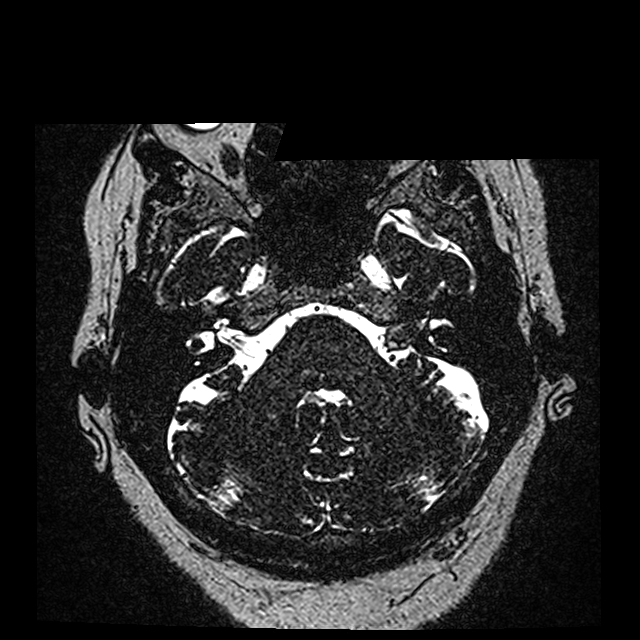
Axial MRI of the internal auditory canals at 1.5 T in a female patient, from routine clinical care. The patient's right is on the left of the image. The slices are somewhat oblique; heights and depths follow the stack.
T2-weighted 3D SPACE, slice 33 of 72 (counted upward, 0.6 mm apart).
FINDINGS:
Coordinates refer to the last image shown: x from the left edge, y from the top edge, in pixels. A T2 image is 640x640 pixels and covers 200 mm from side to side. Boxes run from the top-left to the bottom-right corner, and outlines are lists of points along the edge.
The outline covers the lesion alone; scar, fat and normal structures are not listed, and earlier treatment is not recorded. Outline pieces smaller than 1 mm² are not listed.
Vestibular schwannoma on the left, outline (419, 321), (414, 319), (408, 322), (399, 323), (391, 328), (388, 328), (385, 337), (385, 350), (389, 353), (396, 353), (408, 347), (409, 344), (412, 343), (420, 334), (421, 324), (419, 323). It measures 14 x 8.5 mm on this slice (longest diameter and the width at right angles to it). Compared with the bright fluid it appears gray.
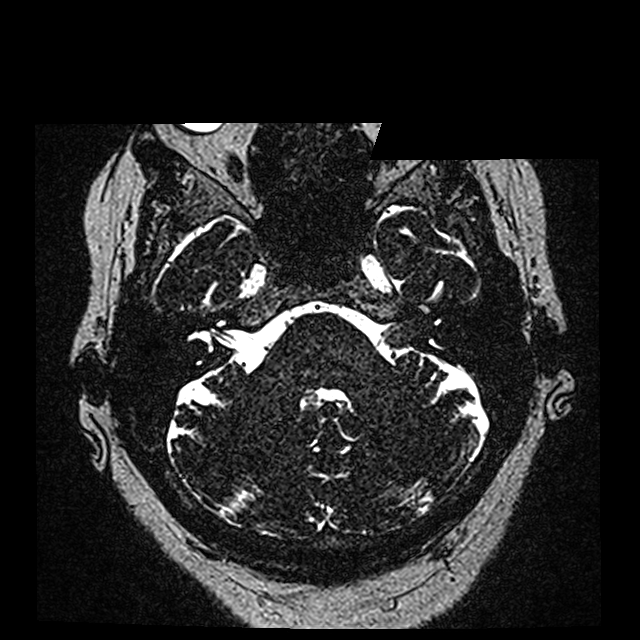
Slice 35 of 72.
The tumor on this image: outline (419, 321), (415, 318), (411, 318), (399, 322), (397, 324), (392, 324), (388, 326), (382, 333), (383, 341), (386, 343), (386, 345), (392, 348), (407, 347), (409, 341), (411, 341), (411, 339), (418, 332). It measures 13 x 8.6 mm on this slice (longest diameter and the width at right angles to it).
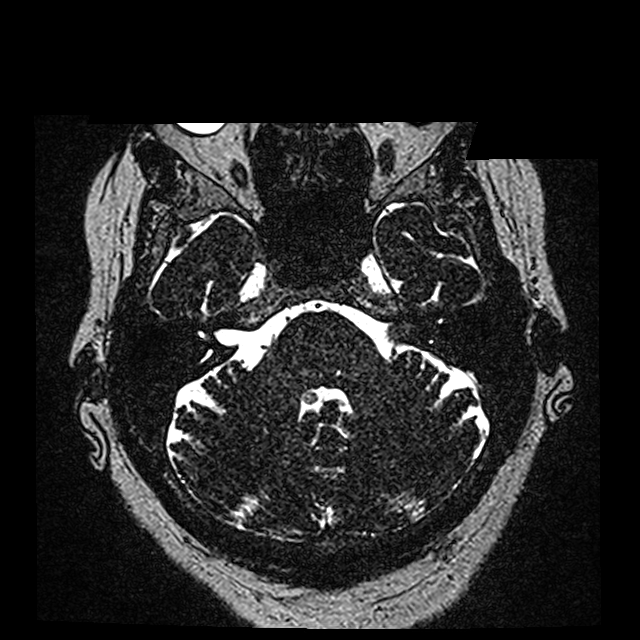
Slice 37 of 72.
The tumor on this image: outline (415, 325), (410, 325), (406, 322), (401, 322), (398, 324), (392, 323), (388, 327), (388, 336), (391, 338), (391, 340), (394, 343), (404, 344), (409, 339), (409, 337), (413, 334), (413, 332), (415, 331). It measures 9.1 x 7.4 mm on this slice (longest diameter and the width at right angles to it). Compared with the bright fluid it appears gray.
Summary:
The tumor is at its widest on slice 33: 14 x 8.5 mm. Over all slices it is 7.2 mm tall, with a volume of 0.43 cm³.